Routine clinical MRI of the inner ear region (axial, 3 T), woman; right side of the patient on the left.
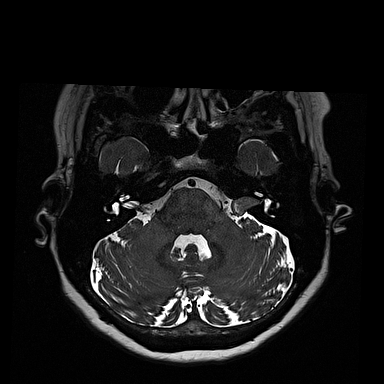
T2-weighted 3D SPACE, slice 29 of 60 (counted upward, 0.5 mm apart).
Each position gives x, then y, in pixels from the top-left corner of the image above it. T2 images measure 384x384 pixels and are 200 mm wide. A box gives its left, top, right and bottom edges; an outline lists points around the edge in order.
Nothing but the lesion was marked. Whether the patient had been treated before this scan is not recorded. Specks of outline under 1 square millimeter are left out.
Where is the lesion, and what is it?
There is a left-sided vestibular schwannoma, box left=231, top=197, right=260, bottom=216. It measures 16 x 9.5 mm on this slice (longest diameter and the width at right angles to it). Compared with the bright fluid it appears gray.
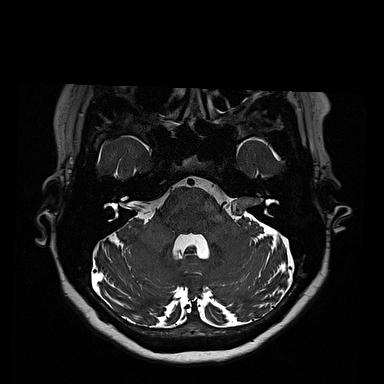
Slice 31 of 60, 1 mm higher.
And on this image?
Tumor: box left=231, top=197, right=261, bottom=216. It measures 16 x 8.8 mm on this slice (longest diameter and the width at right angles to it).
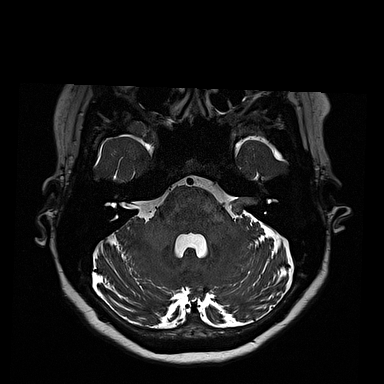
Slice 33 of 60, 1 mm higher.
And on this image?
Tumor: box left=232, top=197, right=260, bottom=215. It measures 16 x 8.7 mm on this slice (longest diameter and the width at right angles to it). Compared with the bright fluid it appears gray.
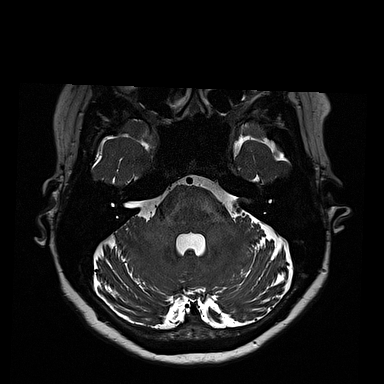
Slice 35 of 60, 1 mm higher.
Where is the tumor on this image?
Tumor: outline [253, 201], [251, 199], [247, 199], [247, 197], [241, 197], [240, 199], [237, 199], [237, 203], [233, 203], [233, 207], [236, 207], [236, 212], [237, 213], [241, 213], [241, 208], [237, 208], [237, 204], [239, 204], [239, 203], [252, 204]. It measures 11 x 7.9 mm on this slice (longest diameter and the width at right angles to it). Its signal is lower than that of CSF on this sequence.
The tumor is at its widest on slice 31: 16 x 8.8 mm. Over all slices it is 6.5 mm tall, with a volume of 0.46 cm³.